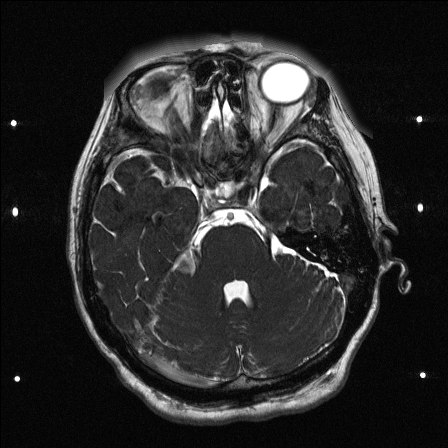
Stereotactic planning MRI (1.5 T), axial, 63-year-old female patient. Standard radiological display.
Heavily T2-weighted 3D CISS image, slice 27/80 from the bottom; slice spacing 1.5 mm.
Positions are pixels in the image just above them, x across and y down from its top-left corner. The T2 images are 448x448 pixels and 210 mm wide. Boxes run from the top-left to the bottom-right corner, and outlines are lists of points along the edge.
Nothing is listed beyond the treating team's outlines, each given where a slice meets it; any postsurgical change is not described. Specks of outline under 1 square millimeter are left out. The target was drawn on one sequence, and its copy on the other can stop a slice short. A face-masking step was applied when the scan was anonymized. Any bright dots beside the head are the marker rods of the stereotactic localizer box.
Vestibular schwannoma (acoustic neuroma) on the right, box (x1=177 y1=256 x2=195 y2=273). Longest in-plane diameter 8.9 mm, perpendicular width 8.5 mm. It is darker than the cerebrospinal fluid.
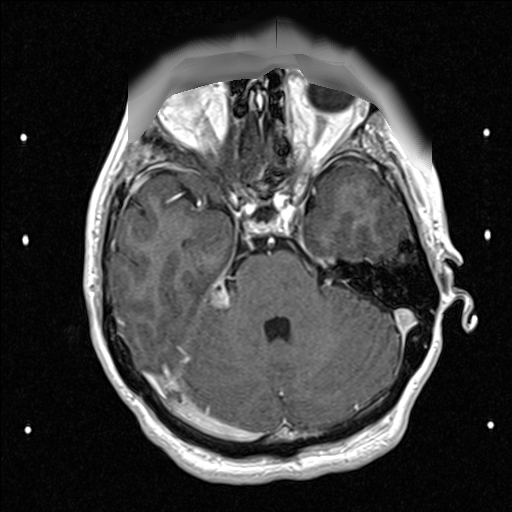
Nearly the same level, contrast-enhanced T1-weighted, slice 45/120.
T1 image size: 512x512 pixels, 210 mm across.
Tumor: box (x1=211 y1=290 x2=227 y2=308). Longest in-plane diameter 7.9 mm, perpendicular width 6.5 mm. Enhancement is strong and mostly uniform.
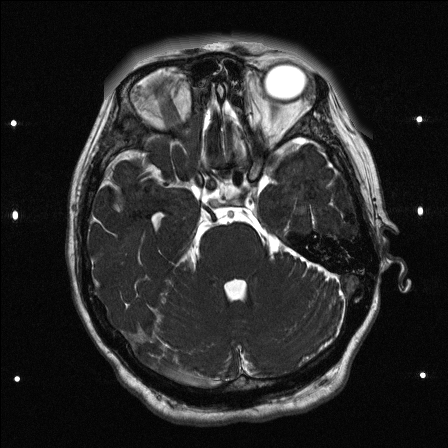
Heavily T2-weighted 3D CISS, one slice higher (28/80).
Tumor: box (x1=185 y1=258 x2=192 y2=267). Longest in-plane diameter 4.4 mm, perpendicular width 3 mm.
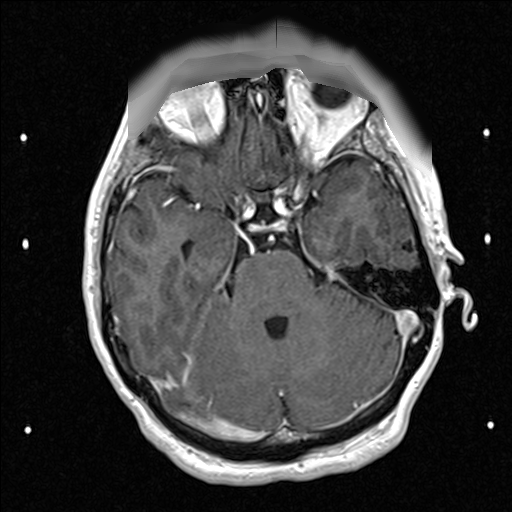
Nearly the same level, contrast-enhanced T1-weighted, slice 46/120.
Tumor: box (x1=224 y1=292 x2=227 y2=299). Longest in-plane diameter 3.1 mm, perpendicular width 1.1 mm. The lesion enhances. The tumor's outline ends on this slice.
These levels pass through the upper part of a right vestibular schwannoma (acoustic neuroma) that spans 18 mm from bottom to top.